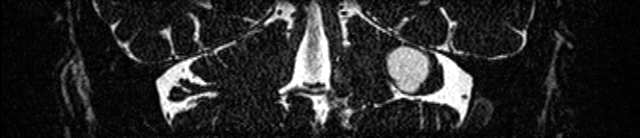
Coronal 1.5 T MRI through the temporal bones and posterior fossa of a male patient; standard radiological display. These are multiplanar reformats.
Slice 80 of 100, thin-slice T2-weighted (0.4 mm spacing, numbered from anterior to posterior).
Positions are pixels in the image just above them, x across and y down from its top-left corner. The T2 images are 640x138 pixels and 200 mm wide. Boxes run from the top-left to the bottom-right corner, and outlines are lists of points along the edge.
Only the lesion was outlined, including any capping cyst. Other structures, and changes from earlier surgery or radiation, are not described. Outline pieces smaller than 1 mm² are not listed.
On the patient's left side there is a vestibular schwannoma (acoustic neuroma): outline (396,46), (389,52), (384,53), (384,71), (391,79), (396,90), (405,94), (417,93), (422,82), (427,81), (434,63), (428,54), (419,49), (407,45). Longest in-plane diameter 16 mm, perpendicular width 15 mm.
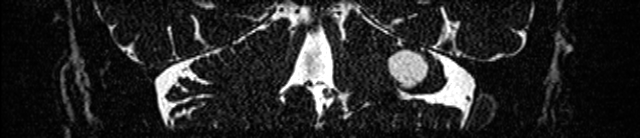
Slice 83 of 100, 1.2 mm further back.
The tumor on this image: outline (396,49), (389,53), (387,57), (387,73), (393,81), (397,83), (397,87), (407,90), (418,87), (420,82), (426,81), (431,71), (431,63), (429,59), (425,57), (425,54), (421,54), (415,49). Longest in-plane diameter 14 mm, perpendicular width 13 mm.
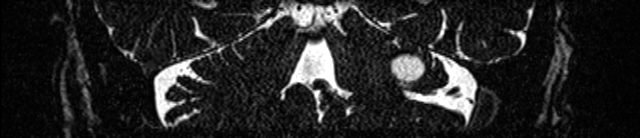
Slice 86 of 100, 1.2 mm further back.
The tumor on this image: outline (391,58), (390,71), (398,82), (411,84), (414,81), (423,81), (425,73), (428,70), (428,65), (425,63), (425,59), (421,59), (417,57), (417,55), (414,55), (412,53), (396,53), (396,55). Longest in-plane diameter 12 mm, perpendicular width 11 mm.
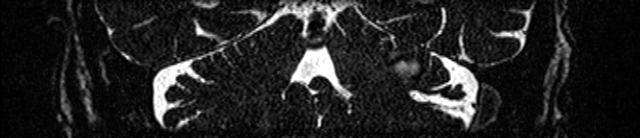
Slice 89 of 100, 1.2 mm further back.
The tumor on this image: outline (396,61), (396,63), (393,66), (393,70), (399,74), (401,81), (417,80), (417,78), (420,76), (421,71), (425,70), (426,65), (419,64), (417,59), (415,58), (403,58). Longest in-plane diameter 10 mm, perpendicular width 7.6 mm. Its signal is lower than that of CSF on this sequence.
These levels pass through the back part of the tumor, which measures 29 mm from front to back in all.